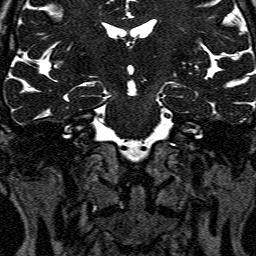
Coronal 1 T MRI through the temporal bones and posterior fossa of a woman; standard radiological display.
Slice 10 of 30, T2-weighted (0.7 mm spacing, numbered from anterior to posterior).
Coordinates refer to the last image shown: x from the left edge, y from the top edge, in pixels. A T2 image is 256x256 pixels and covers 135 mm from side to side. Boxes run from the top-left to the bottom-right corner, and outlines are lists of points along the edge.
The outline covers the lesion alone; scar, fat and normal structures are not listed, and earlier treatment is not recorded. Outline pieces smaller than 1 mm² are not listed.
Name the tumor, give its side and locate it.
Acoustic neuroma (vestibular schwannoma) on the left, box left=175, top=124, right=190, bottom=128. It measures 8.1 x 4.6 mm on this slice (longest diameter and the width at right angles to it).
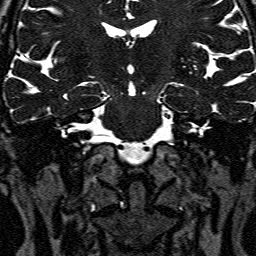
1.4 mm further back: slice 12/30.
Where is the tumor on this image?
Schwannoma, box left=171, top=124, right=192, bottom=134. It measures 11 x 5.7 mm on this slice (longest diameter and the width at right angles to it). Its signal is lower than that of CSF on this sequence.
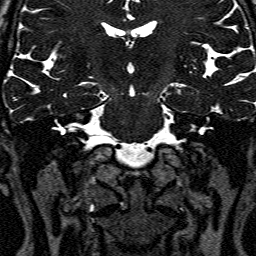
1.4 mm further back: slice 14/30.
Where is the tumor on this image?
Schwannoma, box left=170, top=123, right=191, bottom=134. It measures 11 x 6.1 mm on this slice (longest diameter and the width at right angles to it).
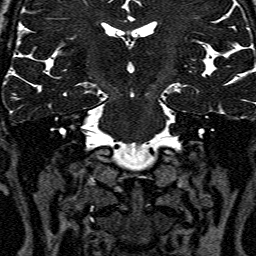
1.4 mm further back: slice 16/30.
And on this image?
Schwannoma, box left=169, top=123, right=189, bottom=136. It measures 11 x 7.9 mm on this slice (longest diameter and the width at right angles to it). It is darker than the cerebrospinal fluid.
The tumor is at its largest in this plane on slice 14: 11 x 6.1 mm. Over all slices it spans 9.8 mm from front to back, with a volume of 0.32 cm³.